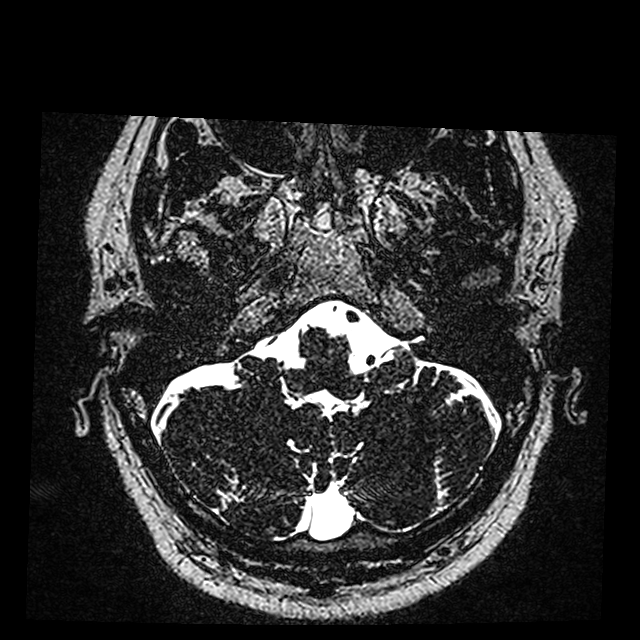
Routine MRI of the internal auditory meatuses and cerebellopontine angles, axial plane, 1.5 T, male patient. The patient's left is on the viewer's right.
Heavily T2-weighted, slice 25 of 72 (counted upward, 0.6 mm apart).
FINDINGS:
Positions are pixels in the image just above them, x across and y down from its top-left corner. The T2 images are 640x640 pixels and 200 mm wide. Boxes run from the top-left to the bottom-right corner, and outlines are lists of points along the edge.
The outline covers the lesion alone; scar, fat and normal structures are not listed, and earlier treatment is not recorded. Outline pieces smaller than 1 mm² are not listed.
Left vestibular schwannoma (acoustic neuroma): box (x1=395 y1=350 x2=413 y2=361). Longest in-plane diameter 6.1 mm, perpendicular width 4.4 mm. This slice clips the lower edge of the tumor.
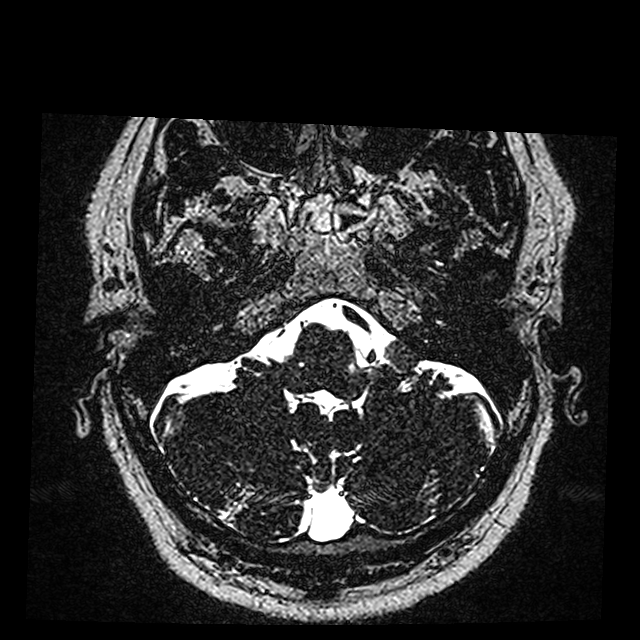
1.2 mm higher: slice 27/72.
The tumor on this image: outline (386,349), (387,356), (389,357), (391,362), (399,369), (412,370), (421,364), (421,357), (413,350), (411,350), (410,347), (408,347), (405,342), (394,341). Longest in-plane diameter 12 mm, perpendicular width 8.4 mm. Its signal is lower than that of CSF on this sequence.
Impression:
These levels pass through the lower part of a left vestibular schwannoma (acoustic neuroma) that spans 19 mm from bottom to top.